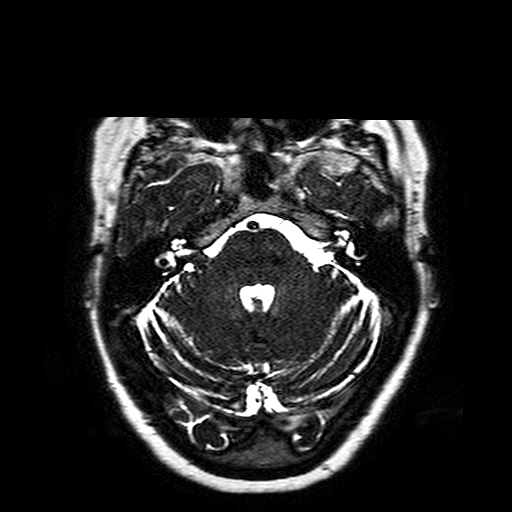
Routine MRI of the internal auditory meatuses and cerebellopontine angles, axial plane, 1.5 T, woman. The patient's left is on the viewer's right.
Slice 32 of 60, heavily T2-weighted (0.6 mm spacing, numbered from below).
Findings:
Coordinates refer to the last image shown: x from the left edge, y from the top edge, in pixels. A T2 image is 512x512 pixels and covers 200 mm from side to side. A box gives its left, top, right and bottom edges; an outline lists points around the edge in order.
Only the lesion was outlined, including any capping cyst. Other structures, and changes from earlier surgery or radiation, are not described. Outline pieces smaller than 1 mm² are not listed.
Vestibular schwannoma on the right, box {"x1": 185, "y1": 252, "x2": 208, "y2": 271}. It measures 9.1 x 7.5 mm on this slice (longest diameter and the width at right angles to it). Compared with the bright fluid it appears gray.
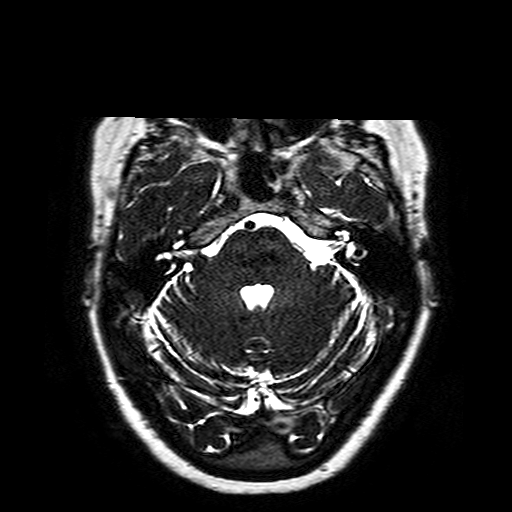
Slice 34 of 60.
The tumor on this image: box {"x1": 192, "y1": 253, "x2": 208, "y2": 270}. It measures 6.8 x 6.3 mm on this slice (longest diameter and the width at right angles to it).
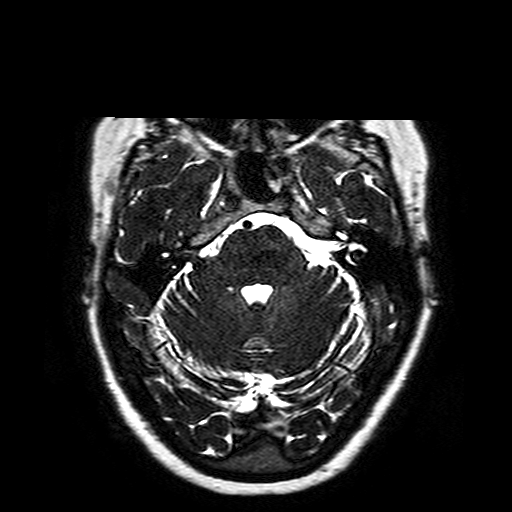
Slice 36 of 60.
The tumor on this image: box {"x1": 192, "y1": 256, "x2": 208, "y2": 274}. It measures 7.2 x 6.8 mm on this slice (longest diameter and the width at right angles to it).
Impression:
These levels pass through the middle part of a right vestibular schwannoma that spans 9.6 mm from bottom to top.